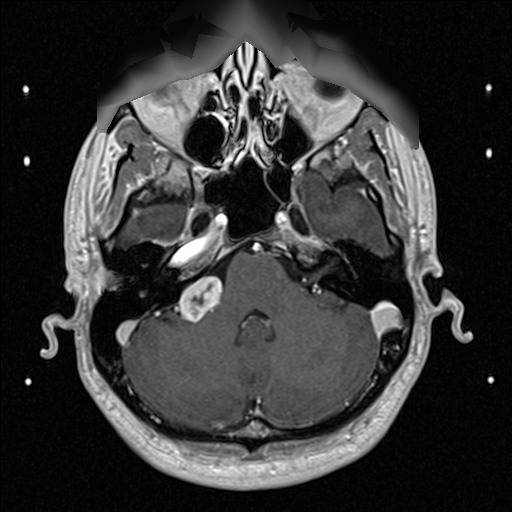
Axial MRI of the head at 1.5 T in a 32-year-old male patient, acquired for Gamma Knife radiosurgery planning. The patient's right is on the left of the image.
Slice 35 of 120, T1-weighted with contrast (1.5 mm spacing, numbered from below).
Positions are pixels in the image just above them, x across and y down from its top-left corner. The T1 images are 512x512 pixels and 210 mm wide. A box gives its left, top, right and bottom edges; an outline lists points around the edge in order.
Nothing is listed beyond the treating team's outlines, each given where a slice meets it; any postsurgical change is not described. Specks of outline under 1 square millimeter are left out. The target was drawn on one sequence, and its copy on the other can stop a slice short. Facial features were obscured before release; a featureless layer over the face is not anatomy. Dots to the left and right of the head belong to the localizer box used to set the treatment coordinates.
There is a right-sided vestibular schwannoma, outline [218,279], [222,285], [219,304], [208,311], [196,323], [183,319], [179,304], [184,291], [202,278], [210,276]. Longest in-plane diameter 22 mm, perpendicular width 14 mm. The enhancement is patchy, and part of the lesion stays darker.
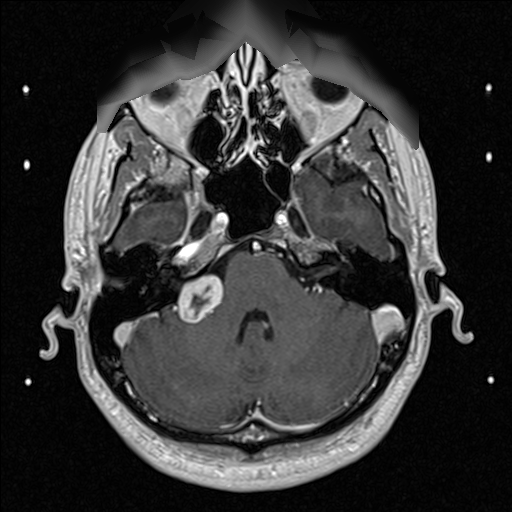
Slice 36 of 120, T1-weighted with contrast.
Schwannoma, outline [220,280], [223,289], [221,303], [198,323], [189,323], [182,320], [179,314], [178,304], [185,285], [204,276], [215,276]. Longest in-plane diameter 23 mm, perpendicular width 16 mm. It enhances unevenly, with darker areas inside.
These levels pass through the middle part of the tumor, which is 16 mm tall in all.